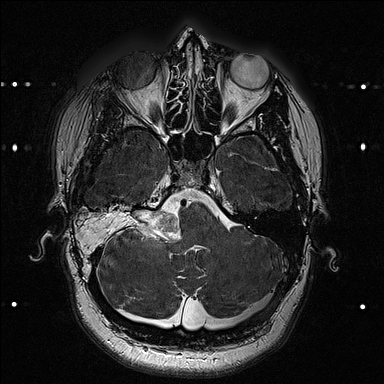
Stereotactic planning MRI (1.5 T), axial, 43-year-old woman. Standard radiological display.
Thin-slice T2-weighted TSE, slice 24 of 40 (counted upward, 1.5 mm apart).
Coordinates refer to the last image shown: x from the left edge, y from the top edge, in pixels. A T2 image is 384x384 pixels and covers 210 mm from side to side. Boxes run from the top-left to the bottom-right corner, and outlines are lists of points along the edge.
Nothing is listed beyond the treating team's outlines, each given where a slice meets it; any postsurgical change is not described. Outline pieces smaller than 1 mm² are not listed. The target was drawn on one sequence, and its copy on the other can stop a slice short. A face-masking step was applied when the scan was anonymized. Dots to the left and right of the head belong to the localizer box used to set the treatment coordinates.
There is a right-sided vestibular schwannoma (acoustic neuroma), outline [179, 239], [174, 242], [165, 241], [159, 235], [151, 231], [145, 224], [134, 219], [132, 216], [134, 212], [140, 209], [152, 211], [158, 209], [174, 213], [179, 219], [181, 235]. On this slice it is 28 mm along its longest axis and 15 mm across.
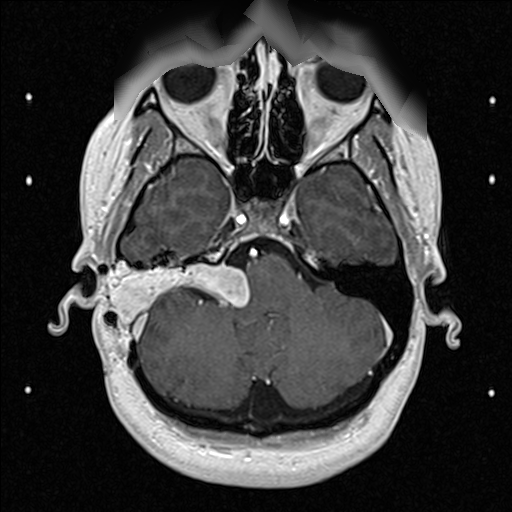
The matching contrast-enhanced T1-weighted 3D gradient-echo slice (39 of 120).
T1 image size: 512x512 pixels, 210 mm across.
The tumor on this image: outline [184, 273], [187, 267], [197, 264], [211, 266], [222, 264], [241, 269], [246, 277], [250, 298], [245, 306], [236, 307], [222, 296], [207, 290], [196, 280], [186, 276]. On this slice it is 29 mm along its longest axis and 15 mm across. The lesion enhances fairly homogeneously.
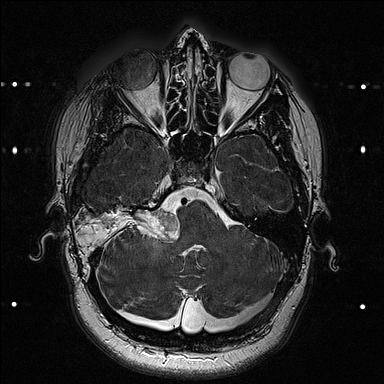
Thin-slice T2-weighted TSE, one slice higher (25/40).
The tumor on this image: outline [177, 240], [174, 242], [162, 240], [146, 225], [136, 221], [133, 217], [134, 214], [138, 210], [151, 211], [161, 209], [177, 215], [180, 223]. On this slice it is 28 mm along its longest axis and 16 mm across.
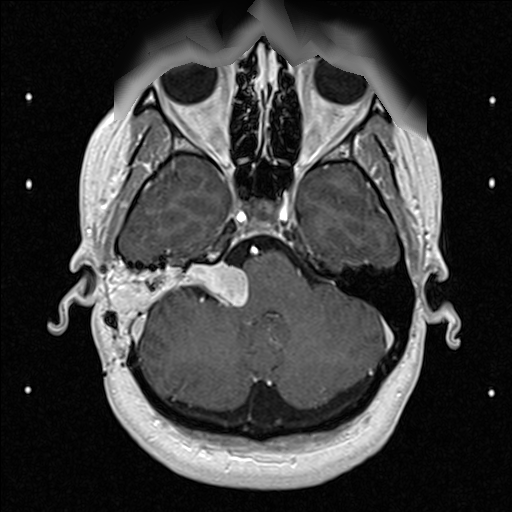
The matching contrast-enhanced T1-weighted 3D gradient-echo slice (40 of 120).
The tumor on this image: outline [247, 302], [241, 307], [225, 306], [202, 285], [193, 282], [186, 275], [187, 271], [192, 265], [210, 266], [218, 264], [234, 266], [244, 272], [247, 277]. On this slice it is 28 mm along its longest axis and 16 mm across. The lesion enhances.
Right vestibular schwannoma (acoustic neuroma), 29 x 15 mm at its widest on T1, 24 mm craniocaudally; volume 4.5 cm³.